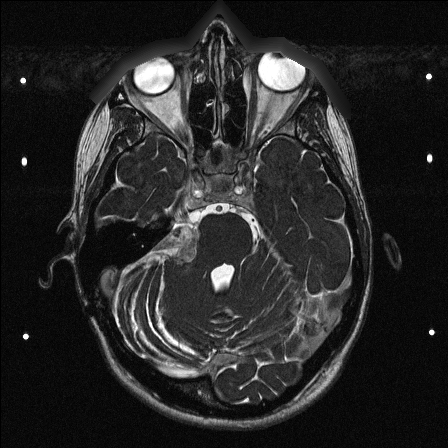
Stereotactic planning MRI (1.5 T), axial, 28-year-old female patient. Standard radiological display.
High-resolution T2-weighted (CISS) image, slice 37/80 from the bottom; slice spacing 1.5 mm.
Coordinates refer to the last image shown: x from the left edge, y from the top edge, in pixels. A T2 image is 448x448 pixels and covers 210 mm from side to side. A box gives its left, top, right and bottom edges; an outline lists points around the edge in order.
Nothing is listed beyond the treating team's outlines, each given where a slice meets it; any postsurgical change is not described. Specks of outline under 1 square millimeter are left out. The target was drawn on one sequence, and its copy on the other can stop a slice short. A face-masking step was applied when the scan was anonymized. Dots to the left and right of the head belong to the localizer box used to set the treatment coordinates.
There is a right-sided acoustic neuroma (vestibular schwannoma), box x1=156, y1=225, x2=199, y2=262. On this slice it is 21 mm along its longest axis and 17 mm across. Compared with the bright fluid it appears gray.
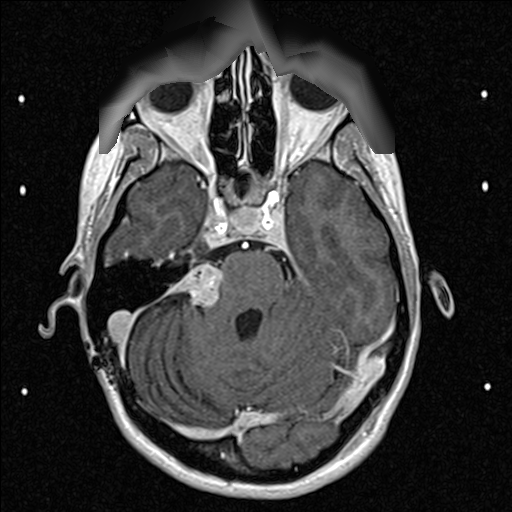
Contrast-enhanced T1-weighted 3D gradient-echo image at about the same level (slice 39 of 120).
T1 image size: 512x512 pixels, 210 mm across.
The tumor on this image: box x1=172, y1=264, x2=223, y2=306. On this slice it is 22 mm along its longest axis and 17 mm across. It enhances and is brighter than brain.
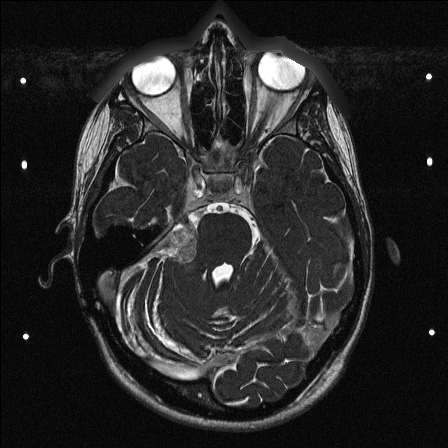
High-resolution T2-weighted (CISS), one slice higher (38/80).
The tumor on this image: box x1=154, y1=228, x2=197, y2=262. On this slice it is 21 mm along its longest axis and 16 mm across.
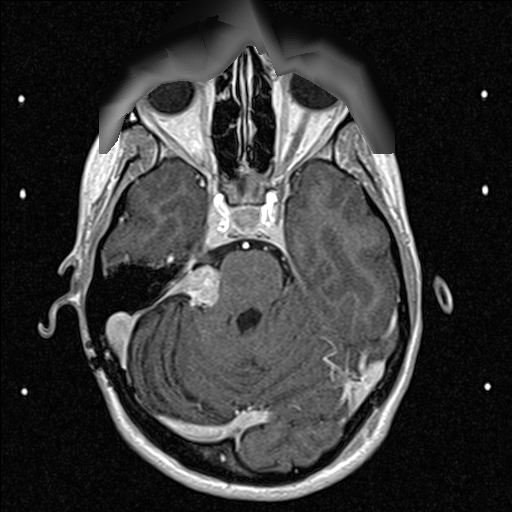
Contrast-enhanced T1-weighted 3D gradient-echo image at about the same level (slice 40 of 120).
The tumor on this image: box x1=169, y1=265, x2=220, y2=306. On this slice it is 22 mm along its longest axis and 16 mm across. The lesion enhances fairly homogeneously.
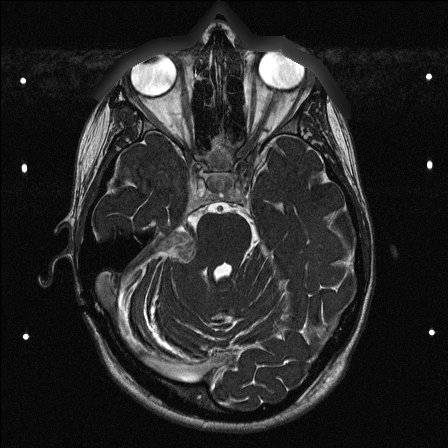
High-resolution T2-weighted (CISS), one slice higher (39/80).
The tumor on this image: box x1=157, y1=231, x2=195, y2=262. On this slice it is 18 mm along its longest axis and 15 mm across.
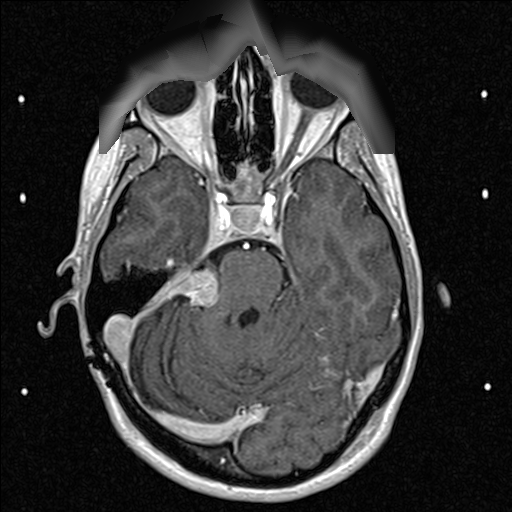
Contrast-enhanced T1-weighted 3D gradient-echo image at about the same level (slice 41 of 120).
The tumor on this image: box x1=169, y1=269, x2=218, y2=307. On this slice it is 21 mm along its longest axis and 15 mm across. It enhances strongly and fairly evenly.
The tumor is at its widest on T1 slice 39: 22 x 17 mm. Over all slices it is 27 mm tall, with a volume of 4.0 cm³.